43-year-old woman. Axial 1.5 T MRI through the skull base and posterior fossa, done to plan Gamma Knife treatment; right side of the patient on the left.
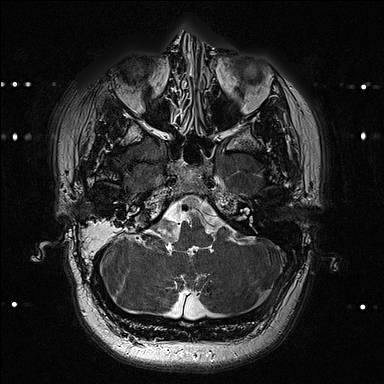
Thin-slice T2-weighted TSE image, slice 20/40 from the bottom; slice spacing 1.5 mm.
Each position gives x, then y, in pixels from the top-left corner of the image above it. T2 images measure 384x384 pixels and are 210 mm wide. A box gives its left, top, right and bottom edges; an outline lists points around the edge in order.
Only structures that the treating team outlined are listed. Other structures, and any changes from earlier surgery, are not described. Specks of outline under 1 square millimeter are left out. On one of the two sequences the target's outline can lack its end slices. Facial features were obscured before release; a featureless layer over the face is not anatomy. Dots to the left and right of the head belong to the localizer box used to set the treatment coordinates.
Right vestibular schwannoma (acoustic neuroma): 2 parts, outline [180, 233], [177, 240], [173, 242], [168, 241], [152, 230], [152, 226], [158, 220], [165, 218], [176, 221], [180, 227]; outline [147, 215], [147, 218], [145, 225], [140, 226], [136, 224], [135, 220], [138, 215], [142, 214].
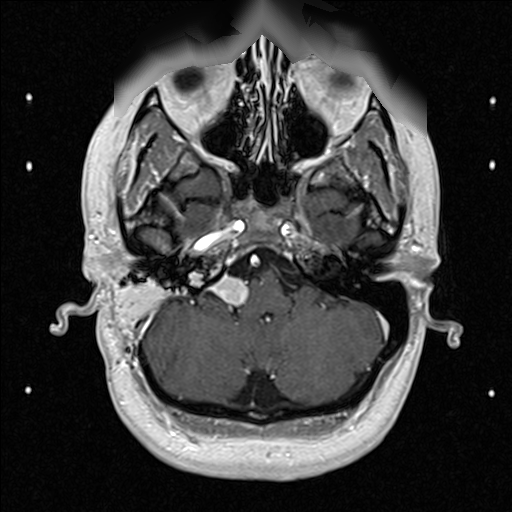
The matching contrast-enhanced T1-weighted slice (35 of 120).
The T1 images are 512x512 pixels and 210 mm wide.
Tumor: 2 parts, outline [212, 285], [220, 279], [229, 276], [241, 279], [245, 285], [247, 285], [249, 290], [246, 304], [239, 307], [234, 306], [232, 306], [228, 305], [212, 292]; outline [192, 272], [200, 273], [203, 275], [203, 285], [202, 287], [195, 288], [191, 285], [189, 281], [189, 276]. It enhances strongly and fairly evenly.
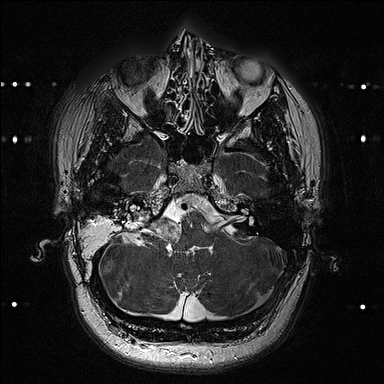
Next slice up, thin-slice T2-weighted TSE (21 of 40).
Tumor: 2 parts, outline [181, 235], [175, 243], [169, 242], [148, 229], [148, 227], [153, 221], [165, 215], [176, 221], [181, 228]; outline [150, 211], [151, 215], [150, 218], [145, 225], [139, 224], [135, 221], [135, 216], [139, 212], [143, 210].
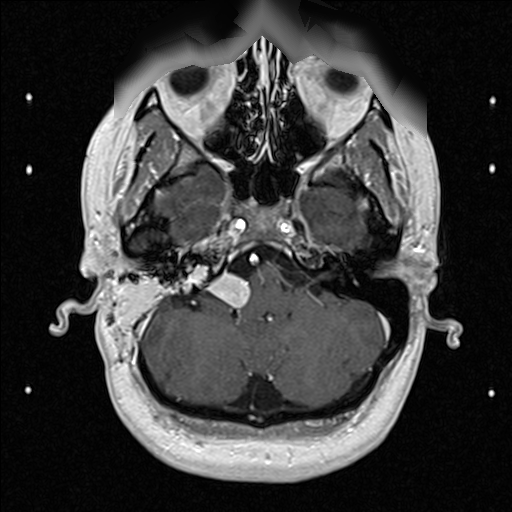
The matching contrast-enhanced T1-weighted slice (36 of 120).
Tumor: 2 parts, outline [207, 287], [211, 282], [227, 272], [245, 280], [251, 289], [250, 297], [246, 305], [240, 309], [234, 308], [208, 291]; outline [208, 266], [208, 271], [206, 279], [202, 285], [196, 285], [189, 282], [188, 281], [189, 276], [195, 267], [199, 264], [205, 265]. Enhancement is strong and mostly uniform.
These levels pass through the lower part of the tumor, which is 24 mm tall in all.